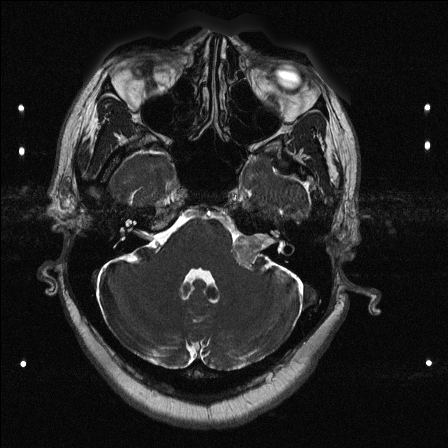
45-year-old woman. Axial 1.5 T MRI through the skull base and posterior fossa, done to plan Gamma Knife treatment; right side of the patient on the left.
High-resolution T2-weighted (CISS), slice 18 of 80 (counted upward, 1.5 mm apart).
FINDINGS:
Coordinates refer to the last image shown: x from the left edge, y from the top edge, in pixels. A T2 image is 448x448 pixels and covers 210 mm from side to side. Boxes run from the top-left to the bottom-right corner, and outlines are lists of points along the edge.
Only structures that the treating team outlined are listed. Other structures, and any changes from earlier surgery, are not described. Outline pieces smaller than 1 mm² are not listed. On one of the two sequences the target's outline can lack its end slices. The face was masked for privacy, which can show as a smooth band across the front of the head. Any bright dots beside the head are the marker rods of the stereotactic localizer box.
Vestibular schwannoma on the left, outline (262 241), (261 249), (252 263), (247 264), (241 263), (237 261), (234 257), (233 252), (233 246), (237 239), (241 235), (255 236), (260 238). It measures 15 x 13 mm on this slice (longest diameter and the width at right angles to it). Its signal is lower than that of CSF on this sequence.
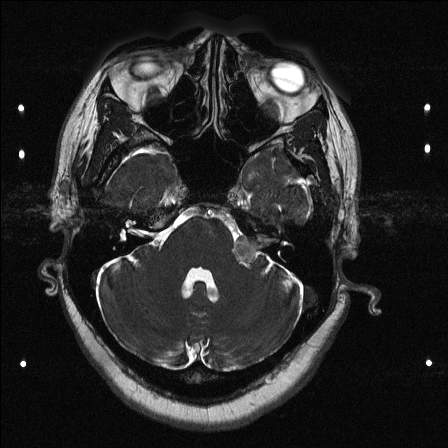
High-resolution T2-weighted (CISS), one slice higher (19/80).
Tumor: outline (259 247), (259 251), (254 258), (249 262), (242 262), (235 256), (234 252), (236 243), (239 238), (242 235), (249 237), (257 243). It measures 13 x 12 mm on this slice (longest diameter and the width at right angles to it). Its signal is lower than that of CSF on this sequence.
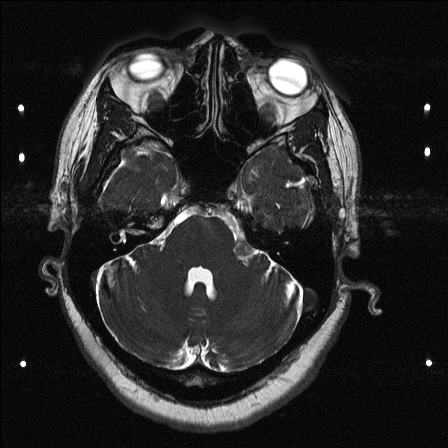
High-resolution T2-weighted (CISS), one slice higher (20/80).
Tumor: outline (253 257), (249 259), (245 259), (240 257), (236 254), (237 245), (239 240), (243 237), (245 238), (255 250). It measures 11 x 8.9 mm on this slice (longest diameter and the width at right angles to it). Its signal is lower than that of CSF on this sequence.
Impression:
These levels pass through the upper part of the tumor, which is 14 mm tall in all.